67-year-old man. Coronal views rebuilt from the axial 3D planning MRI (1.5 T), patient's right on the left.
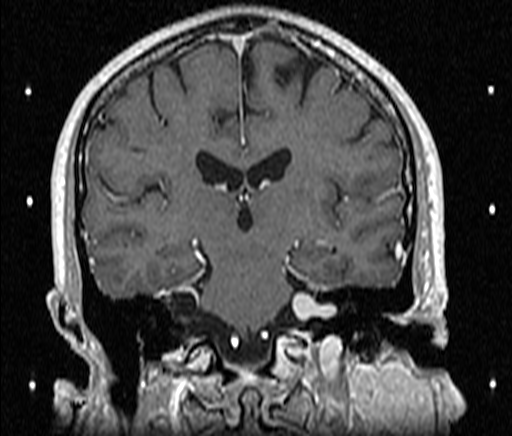
Coronal view, contrast-enhanced T1-weighted.
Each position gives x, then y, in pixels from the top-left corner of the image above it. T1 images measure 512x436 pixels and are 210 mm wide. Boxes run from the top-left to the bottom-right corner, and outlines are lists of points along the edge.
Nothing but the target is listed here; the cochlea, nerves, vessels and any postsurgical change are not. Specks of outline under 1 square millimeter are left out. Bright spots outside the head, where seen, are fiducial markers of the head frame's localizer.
Left acoustic neuroma (vestibular schwannoma): box (x1=293 y1=292 x2=337 y2=320). It measures 18 mm from side to side and 11 mm from top to bottom in this plane. The lesion enhances fairly homogeneously.
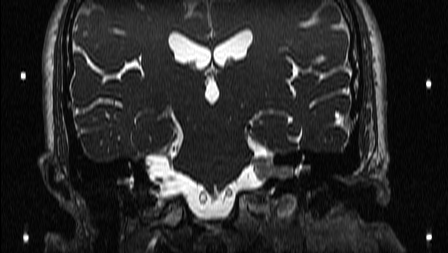
The same plane, thin-slice T2-weighted CISS.
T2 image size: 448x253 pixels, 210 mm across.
The tumor on this image: box (x1=254 y1=156 x2=292 y2=180). It measures 18 mm from side to side and 11 mm from top to bottom in this plane. It is darker than the cerebrospinal fluid.
Overall extent on T1: 19 mm transverse, 12 mm anteroposterior, 12 mm craniocaudal. Volume 0.96 cm³.